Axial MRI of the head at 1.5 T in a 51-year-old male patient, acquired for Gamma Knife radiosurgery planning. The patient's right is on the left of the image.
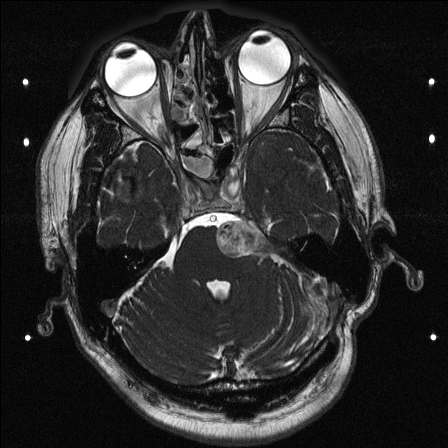
Slice 23 of 80, CISS (1.5 mm spacing, numbered from below).
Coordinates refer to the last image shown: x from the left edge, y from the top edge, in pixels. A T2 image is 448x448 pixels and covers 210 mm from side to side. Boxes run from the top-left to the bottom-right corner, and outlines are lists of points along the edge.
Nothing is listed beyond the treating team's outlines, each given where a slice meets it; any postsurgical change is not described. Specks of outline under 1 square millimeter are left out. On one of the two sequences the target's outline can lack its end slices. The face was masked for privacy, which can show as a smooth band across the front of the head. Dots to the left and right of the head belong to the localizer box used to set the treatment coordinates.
Left vestibular schwannoma: box {"x1": 217, "y1": 221, "x2": 269, "y2": 257}. It measures 25 x 18 mm on this slice (longest diameter and the width at right angles to it). Compared with the bright fluid it appears gray.
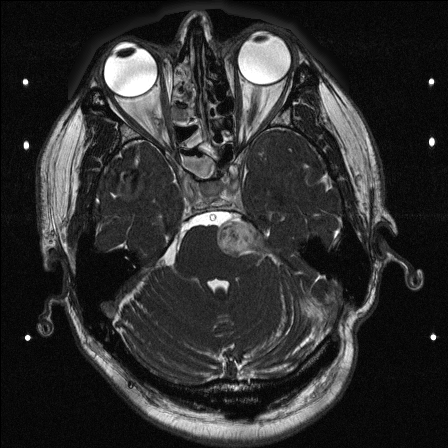
Next slice up, CISS (24 of 80).
Tumor: box {"x1": 217, "y1": 222, "x2": 267, "y2": 257}. It measures 24 x 17 mm on this slice (longest diameter and the width at right angles to it).
These levels pass through the upper part of the tumor, which is 26 mm tall in all.